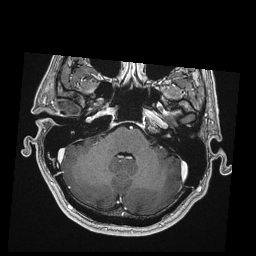
Routine MRI of the internal auditory meatuses and cerebellopontine angles, axial plane, 1.5 T, male patient. The patient's left is on the viewer's right.
Slice 31 of 112, contrast-enhanced T1-weighted (1.5 mm spacing, numbered from below).
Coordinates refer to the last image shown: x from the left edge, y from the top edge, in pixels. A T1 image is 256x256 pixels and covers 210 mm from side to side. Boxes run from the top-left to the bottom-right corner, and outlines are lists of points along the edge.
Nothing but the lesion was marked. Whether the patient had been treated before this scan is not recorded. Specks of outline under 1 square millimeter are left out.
Left acoustic neuroma (vestibular schwannoma): box left=167, top=134, right=170, bottom=138. It measures 4 x 3.8 mm on this slice (longest diameter and the width at right angles to it). This is the lowest slice with a tumor outline.
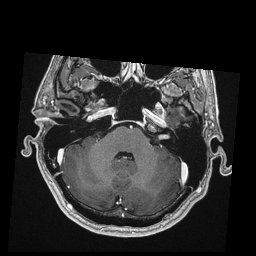
1.5 mm higher: slice 32/112.
Schwannoma, outline [158, 136], [159, 140], [167, 140], [167, 139], [169, 139], [170, 134], [169, 133], [163, 133]. It measures 10 x 6.3 mm on this slice (longest diameter and the width at right angles to it). It enhances unevenly, with darker areas inside.
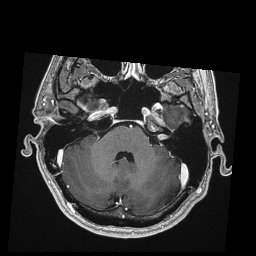
1.5 mm higher: slice 33/112.
Schwannoma, outline [158, 134], [158, 140], [165, 140], [165, 139], [169, 138], [169, 136], [166, 134]. It measures 9.5 x 6.7 mm on this slice (longest diameter and the width at right angles to it). Enhancement is strong and mostly uniform.
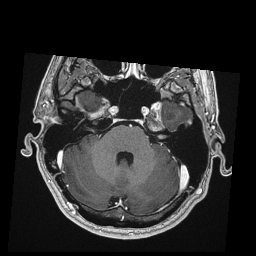
1.5 mm higher: slice 34/112.
Schwannoma, box left=157, top=134, right=166, bottom=139. It measures 7.7 x 5.3 mm on this slice (longest diameter and the width at right angles to it). This is the highest slice with a tumor outline.
The tumor is at its widest on slice 32: 10 x 6.3 mm. Over all slices it is 6 mm tall, with a volume of 0.18 cm³.